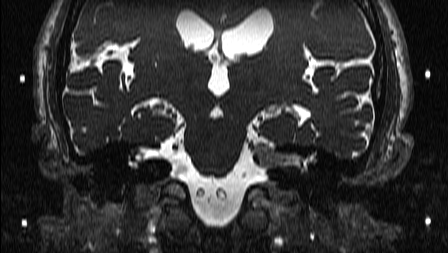
65-year-old male patient. Coronal views rebuilt from the axial 3D planning MRI (1.5 T), patient's right on the left.
CISS, coronal plane 1 of 3, front to back.
Findings:
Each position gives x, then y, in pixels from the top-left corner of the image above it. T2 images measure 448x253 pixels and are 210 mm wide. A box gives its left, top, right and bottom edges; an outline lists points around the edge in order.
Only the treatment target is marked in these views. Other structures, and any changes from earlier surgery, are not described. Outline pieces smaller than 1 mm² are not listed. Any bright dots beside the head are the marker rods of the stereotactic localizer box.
On the patient's left side there is an acoustic neuroma (vestibular schwannoma): box {"left": 252, "top": 145, "right": 298, "bottom": 169}. It measures 22 mm from side to side and 11 mm from top to bottom in this plane. It is darker than the cerebrospinal fluid.
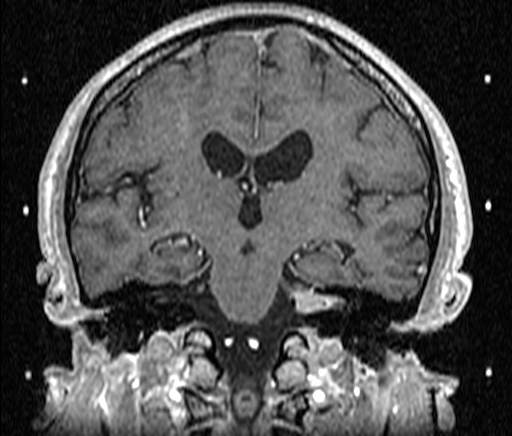
The same plane, T1-weighted with contrast.
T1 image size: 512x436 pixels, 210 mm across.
The tumor on this image: box {"left": 288, "top": 287, "right": 341, "bottom": 314}. It measures 22 mm from side to side and 11 mm from top to bottom in this plane. It is bright after contrast.
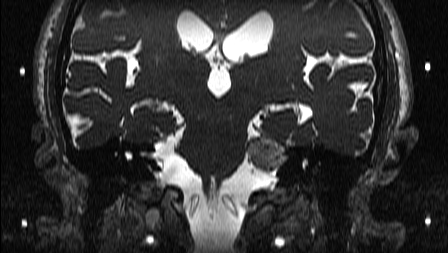
CISS, coronal plane 2 of 3, front to back.
The tumor on this image: box {"left": 247, "top": 137, "right": 288, "bottom": 172}. It measures 19 mm from side to side and 16 mm from top to bottom in this plane. Compared with the bright fluid it appears gray.
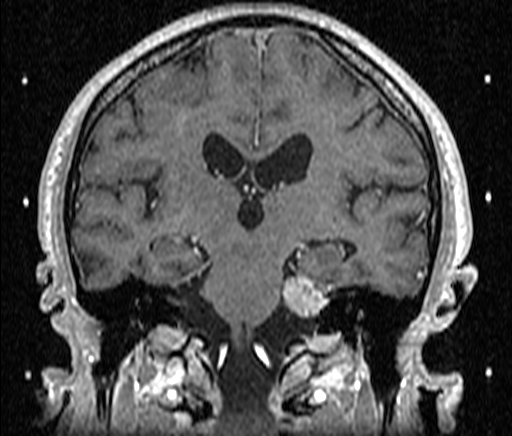
The same plane, T1-weighted with contrast.
The tumor on this image: box {"left": 282, "top": 277, "right": 329, "bottom": 317}. It measures 19 mm from side to side and 16 mm from top to bottom in this plane.
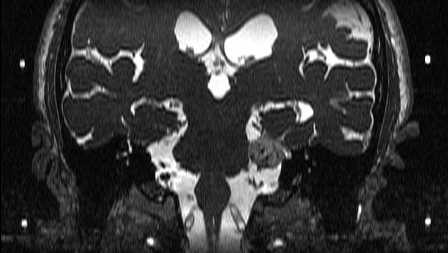
CISS, coronal plane 3 of 3, front to back.
The tumor on this image: box {"left": 248, "top": 137, "right": 284, "bottom": 168}. It measures 17 mm from side to side and 15 mm from top to bottom in this plane.
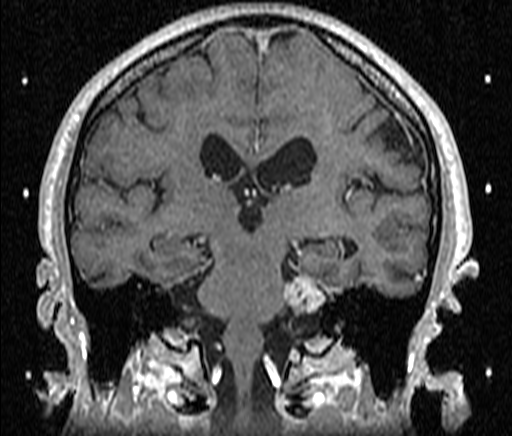
The same plane, T1-weighted with contrast.
The tumor on this image: box {"left": 283, "top": 277, "right": 325, "bottom": 313}. It measures 17 mm from side to side and 15 mm from top to bottom in this plane.
IMPRESSION:
Overall extent on T1: 25 mm transverse, 15 mm anteroposterior, 16 mm craniocaudal. Volume 2.1 cm³.